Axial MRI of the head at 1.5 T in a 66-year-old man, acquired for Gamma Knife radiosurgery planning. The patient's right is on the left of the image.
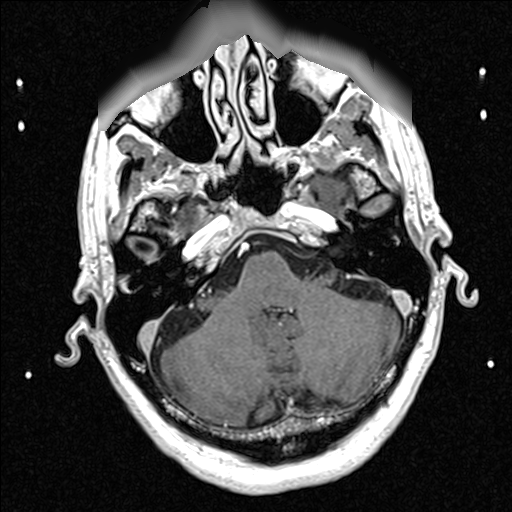
Slice 32 of 120, post-gadolinium T1-weighted (1.5 mm spacing, numbered from below).
Findings:
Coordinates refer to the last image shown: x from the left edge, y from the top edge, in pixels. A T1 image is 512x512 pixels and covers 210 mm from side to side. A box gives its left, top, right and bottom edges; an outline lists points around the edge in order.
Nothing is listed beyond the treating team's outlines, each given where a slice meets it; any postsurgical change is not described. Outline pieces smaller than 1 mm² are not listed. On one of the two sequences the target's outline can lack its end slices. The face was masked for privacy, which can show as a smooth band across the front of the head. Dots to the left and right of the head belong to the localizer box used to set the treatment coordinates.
On the patient's right side there is a vestibular schwannoma: box x1=187, y1=278, x2=195, y2=286. On this slice it is 3.4 mm along its longest axis and 3 mm across. This is the lowest slice with a tumor outline.
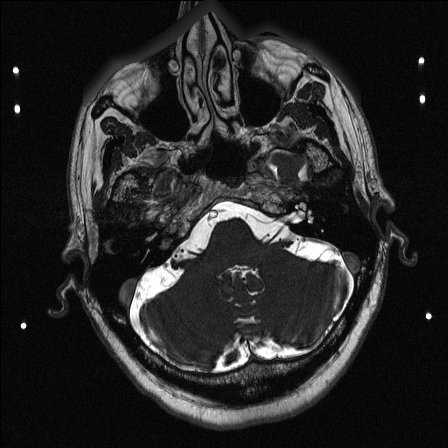
CISS image at about the same level (slice 24 of 80).
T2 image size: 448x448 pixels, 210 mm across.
Tumor: box x1=161, y1=240, x2=173, y2=248. On this slice it is 5.6 mm along its longest axis and 3.7 mm across.
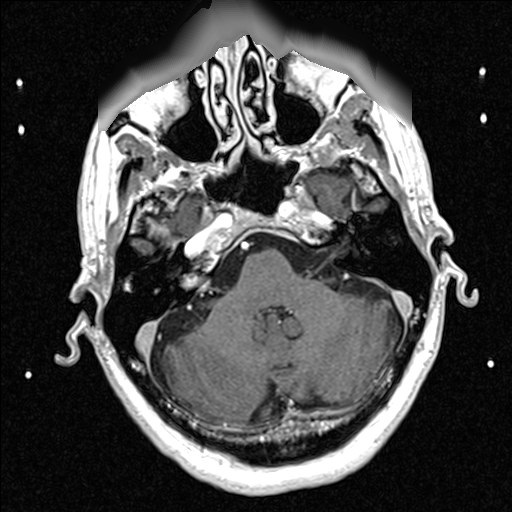
Post-gadolinium T1-weighted, one slice higher (33/120).
Tumor: outline (x=210, y=285), (x=207, y=290), (x=204, y=292), (x=197, y=292), (x=199, y=289), (x=197, y=287), (x=187, y=289), (x=181, y=286), (x=180, y=283), (x=184, y=275), (x=195, y=273), (x=207, y=278), (x=210, y=281). On this slice it is 12 mm along its longest axis and 8.4 mm across. The enhancement is patchy, and part of the lesion stays darker.
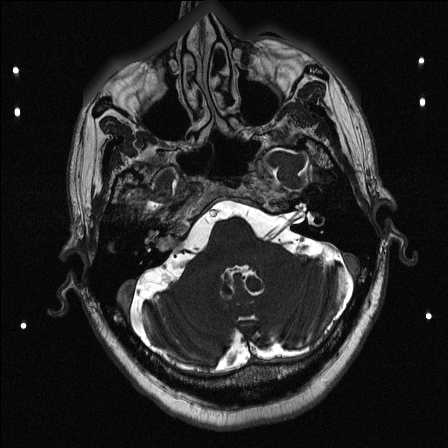
CISS image at about the same level (slice 25 of 80).
Tumor: outline (x=183, y=243), (x=183, y=247), (x=180, y=252), (x=177, y=253), (x=172, y=253), (x=173, y=251), (x=171, y=250), (x=162, y=251), (x=158, y=249), (x=157, y=246), (x=158, y=239), (x=168, y=236), (x=179, y=239). On this slice it is 13 mm along its longest axis and 8.7 mm across. It is darker than the cerebrospinal fluid.
The right cochlea: box x1=149, y1=230, x2=159, y2=236.
Summary:
These levels pass through the lower part of a right vestibular schwannoma that spans 9 mm from bottom to top.
Over all slices, the tumor's outline comes within 1 mm of the cochlea's.